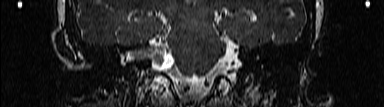
Coronal reformats of a 1.5 T MRI of the head in a 68-year-old woman, acquired in the axial plane for Gamma Knife radiosurgery planning. The head is up and the patient's right is on the left of the image.
Coronal view 1/3 (anterior first), high-resolution T2-weighted.
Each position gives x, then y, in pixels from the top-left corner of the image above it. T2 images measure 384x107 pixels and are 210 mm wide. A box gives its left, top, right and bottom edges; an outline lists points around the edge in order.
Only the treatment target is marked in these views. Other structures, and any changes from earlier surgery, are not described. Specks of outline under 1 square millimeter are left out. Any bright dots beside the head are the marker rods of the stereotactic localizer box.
On the patient's right side there is a vestibular schwannoma: box x1=129, y1=44, x2=174, y2=69. It measures 25 mm from side to side and 14 mm from top to bottom in this plane.
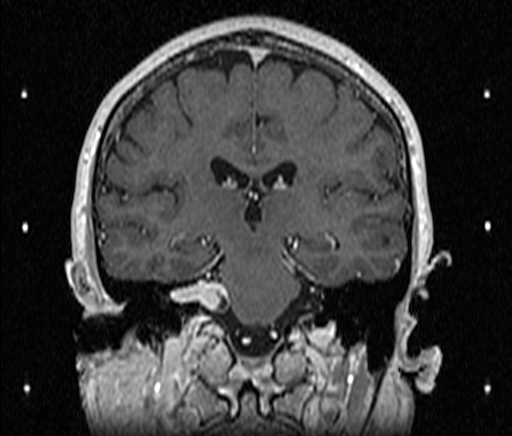
Contrast-enhanced T1-weighted 3D gradient-echo, same coronal plane.
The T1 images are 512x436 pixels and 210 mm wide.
The tumor on this image: box x1=171, y1=280, x2=230, y2=313. It measures 24 mm from side to side and 14 mm from top to bottom in this plane. The enhancement is patchy, and part of the lesion stays darker.
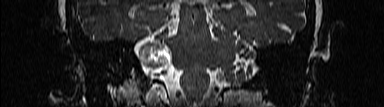
Coronal view 2/3 (anterior first), high-resolution T2-weighted.
The tumor on this image: box x1=139, y1=39, x2=172, y2=72. It measures 18 mm from side to side and 18 mm from top to bottom in this plane.
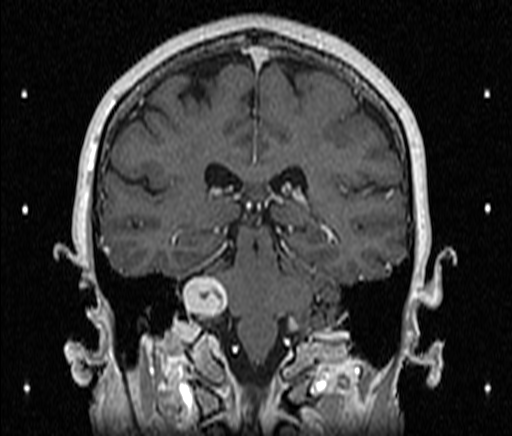
Contrast-enhanced T1-weighted 3D gradient-echo, same coronal plane.
The tumor on this image: box x1=183, y1=273, x2=228, y2=318. It measures 18 mm from side to side and 18 mm from top to bottom in this plane. It is bright after contrast.
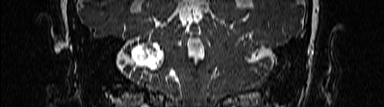
Coronal view 3/3 (anterior first), high-resolution T2-weighted.
The tumor on this image: box x1=132, y1=44, x2=165, y2=71. It measures 18 mm from side to side and 15 mm from top to bottom in this plane.
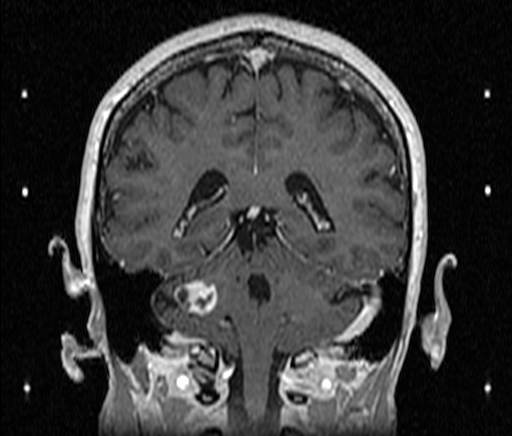
Contrast-enhanced T1-weighted 3D gradient-echo, same coronal plane.
The tumor on this image: box x1=175, y1=280, x2=218, y2=316. It measures 18 mm from side to side and 15 mm from top to bottom in this plane.
From the outlines on all axial T1 slices, the tumor spans 25 mm from side to side, 29 mm from front to back and 20 mm from bottom to top; its volume is 4.9 cm³.